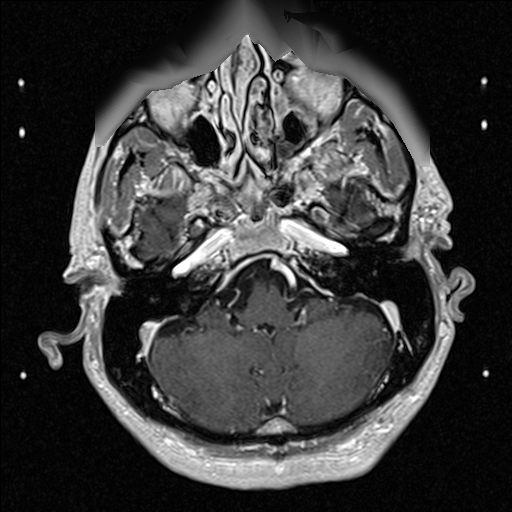
Axial MRI of the head at 1.5 T in a 62-year-old male patient, acquired for Gamma Knife radiosurgery planning. The patient's right is on the left of the image.
T1-weighted with contrast image, slice 33/120 from the bottom; slice spacing 1.5 mm.
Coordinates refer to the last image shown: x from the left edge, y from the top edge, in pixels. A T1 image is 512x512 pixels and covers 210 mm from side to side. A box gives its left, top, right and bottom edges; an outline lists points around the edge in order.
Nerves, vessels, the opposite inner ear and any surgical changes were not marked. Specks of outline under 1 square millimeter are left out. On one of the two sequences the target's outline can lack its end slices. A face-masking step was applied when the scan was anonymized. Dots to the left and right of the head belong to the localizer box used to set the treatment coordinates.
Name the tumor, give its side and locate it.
On the patient's left side there is a vestibular schwannoma (acoustic neuroma): box {"left": 322, "top": 278, "right": 327, "bottom": 283}. It measures 2.4 x 2.1 mm on this slice (longest diameter and the width at right angles to it). The tumor's outline begins on this slice and continues upward.
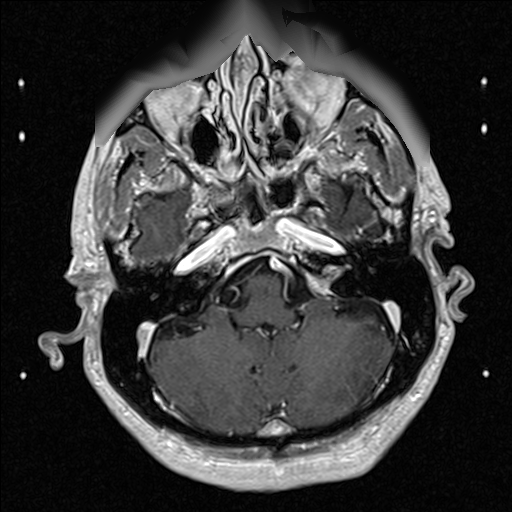
T1-weighted with contrast, one slice higher (34/120).
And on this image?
Schwannoma, box {"left": 311, "top": 265, "right": 343, "bottom": 294}. It measures 15 x 10 mm on this slice (longest diameter and the width at right angles to it). Enhancement is heterogeneous, with some poorly enhancing parts.
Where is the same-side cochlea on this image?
The left cochlea: 2 parts, box {"left": 346, "top": 257, "right": 352, "bottom": 262}; box {"left": 341, "top": 258, "right": 344, "bottom": 260}.
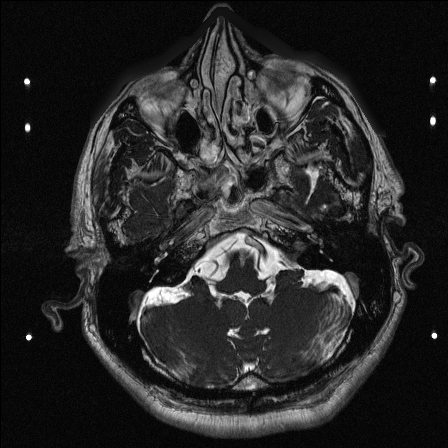
Nearly the same level, CISS, slice 38/80.
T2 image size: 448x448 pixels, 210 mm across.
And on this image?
Schwannoma, box {"left": 283, "top": 244, "right": 306, "bottom": 265}. It measures 12 x 8.4 mm on this slice (longest diameter and the width at right angles to it). Compared with the bright fluid it appears gray.
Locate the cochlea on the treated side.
The left cochlea: box {"left": 311, "top": 234, "right": 317, "bottom": 238}.
These levels pass through the lower part of a left vestibular schwannoma (acoustic neuroma) that spans 14 mm from bottom to top.
At their closest over all slices, the outlines of the tumor and the cochlea are 1.7 mm apart.